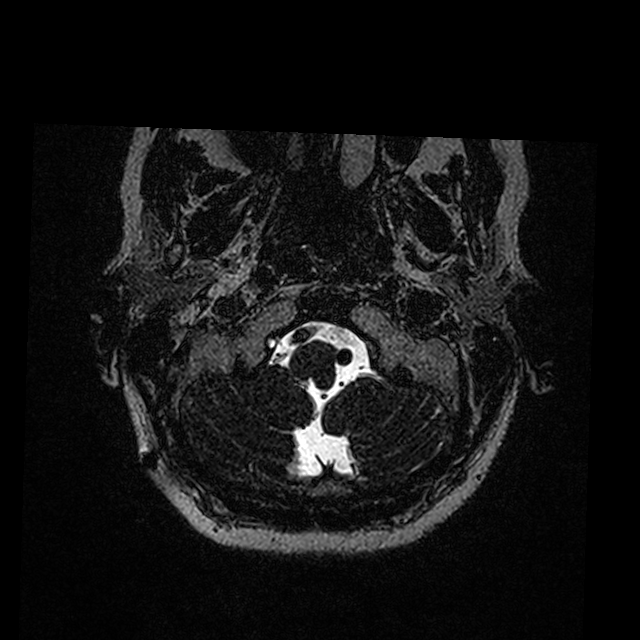
Axial 1.5 T MRI through the temporal bones and posterior fossa of a woman; standard radiological display.
High-resolution T2-weighted (SPACE) image, slice 17/104 from the bottom; slice spacing 0.6 mm.
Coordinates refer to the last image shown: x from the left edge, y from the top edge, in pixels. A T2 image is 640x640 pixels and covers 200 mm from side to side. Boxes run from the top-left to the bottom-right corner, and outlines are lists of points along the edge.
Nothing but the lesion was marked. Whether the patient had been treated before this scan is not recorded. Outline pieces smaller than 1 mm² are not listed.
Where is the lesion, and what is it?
There is a left-sided vestibular schwannoma, box left=335, top=333, right=355, bottom=345. It measures 6.5 x 3.2 mm on this slice (longest diameter and the width at right angles to it).
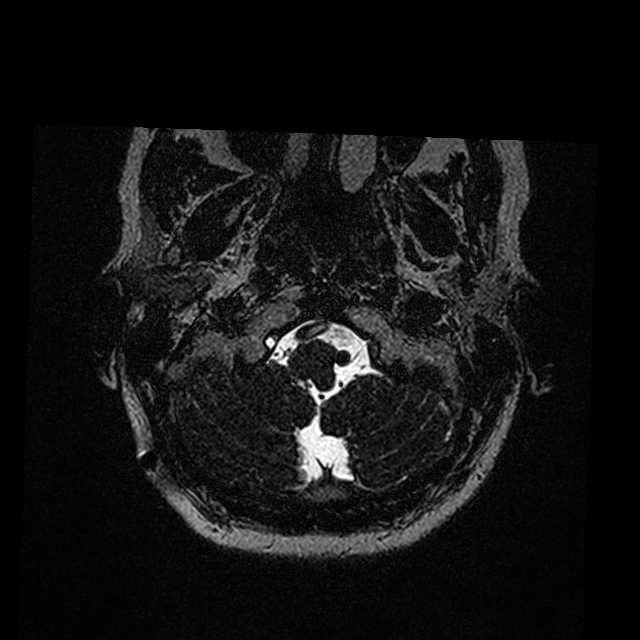
Slice 19 of 104, 1.2 mm higher.
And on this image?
The tumor on this image: box left=335, top=331, right=355, bottom=346. It measures 6.3 x 4.7 mm on this slice (longest diameter and the width at right angles to it).
These levels pass through the lower part of a left vestibular schwannoma that spans 44 mm from bottom to top.